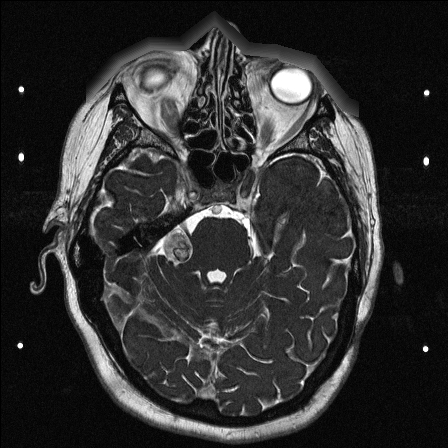
MRI through the posterior fossa, axial plane, 1.5 T. 62-year-old woman; planning study for stereotactic radiosurgery. Anterior is up and the patient's left is on the viewer's right.
CISS, slice 35 of 80 (counted upward, 1.5 mm apart).
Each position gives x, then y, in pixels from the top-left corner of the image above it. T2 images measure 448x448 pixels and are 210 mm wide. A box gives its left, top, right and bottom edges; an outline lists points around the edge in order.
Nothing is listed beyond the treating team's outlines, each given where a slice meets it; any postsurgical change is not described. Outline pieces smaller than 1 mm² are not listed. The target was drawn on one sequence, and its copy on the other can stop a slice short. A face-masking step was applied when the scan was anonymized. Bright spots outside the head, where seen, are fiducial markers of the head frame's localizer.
On the patient's right side there is an acoustic neuroma (vestibular schwannoma): outline [193,254], [191,258], [186,262], [182,264], [173,262], [166,257], [164,248], [166,239], [178,230], [182,231], [188,236], [193,245]. It measures 16 x 14 mm on this slice (longest diameter and the width at right angles to it). It is darker than the cerebrospinal fluid.
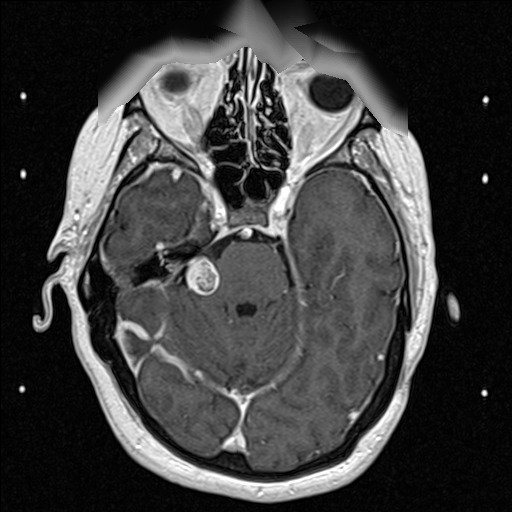
Contrast-enhanced T1-weighted 3D gradient-echo image at about the same level (slice 47 of 120).
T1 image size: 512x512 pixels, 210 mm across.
Schwannoma, outline [188,267], [202,257], [206,258], [213,264], [219,274], [219,284], [217,289], [211,294], [207,296], [200,295], [189,289], [186,278]. It measures 16 x 14 mm on this slice (longest diameter and the width at right angles to it). Enhancement is heterogeneous, with some poorly enhancing parts.
This level passes through the middle part of a right acoustic neuroma (vestibular schwannoma) that spans 22 mm from bottom to top.